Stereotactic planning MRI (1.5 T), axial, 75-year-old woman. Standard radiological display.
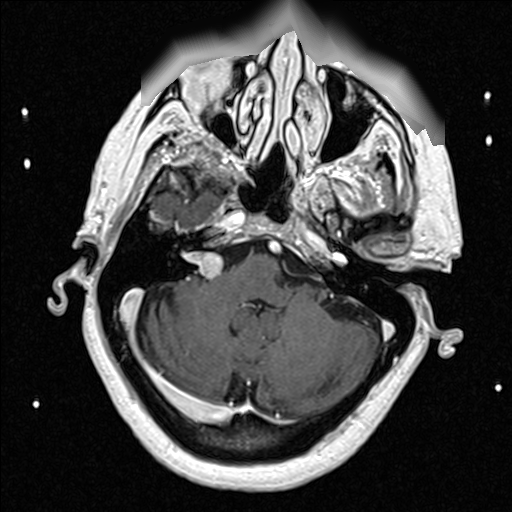
Slice 32 of 120, post-gadolinium T1-weighted (1.5 mm spacing, numbered from below).
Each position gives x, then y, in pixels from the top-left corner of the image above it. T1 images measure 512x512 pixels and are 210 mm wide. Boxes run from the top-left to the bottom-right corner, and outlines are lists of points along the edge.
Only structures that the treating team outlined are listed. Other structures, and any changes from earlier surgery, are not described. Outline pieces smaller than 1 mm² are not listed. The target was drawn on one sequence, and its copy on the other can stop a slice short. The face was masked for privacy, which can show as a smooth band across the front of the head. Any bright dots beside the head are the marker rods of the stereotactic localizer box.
There is a right-sided vestibular schwannoma, box [182, 252, 223, 279]. Longest in-plane diameter 18 mm, perpendicular width 11 mm. It enhances strongly and fairly evenly.
Largest axial size 18 x 11 mm, craniocaudal extent 9 mm, volume 0.59 cm³ (from the T1 outlines on all slices).